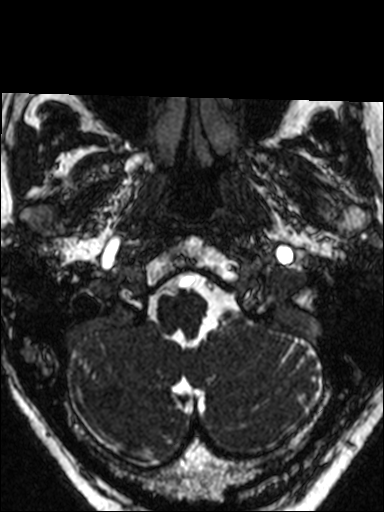
Routine clinical MRI of the inner ear region (axial, 1.5 T), man; right side of the patient on the left.
Slice 25 of 88, high-resolution T2-weighted (CISS) (0.7 mm spacing, numbered from below).
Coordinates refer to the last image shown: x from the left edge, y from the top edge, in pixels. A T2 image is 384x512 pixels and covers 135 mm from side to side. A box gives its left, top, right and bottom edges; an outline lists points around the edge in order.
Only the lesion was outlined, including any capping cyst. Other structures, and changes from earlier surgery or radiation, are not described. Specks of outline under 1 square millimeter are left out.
On the patient's left side there is a vestibular schwannoma: box {"left": 222, "top": 310, "right": 242, "bottom": 325}. It measures 7.7 x 4.7 mm on this slice (longest diameter and the width at right angles to it). This is the lowest slice with a tumor outline.
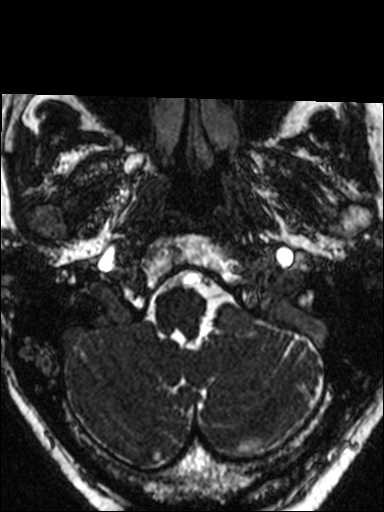
Slice 27 of 88, 1.4 mm higher.
Tumor: box {"left": 214, "top": 302, "right": 254, "bottom": 334}. It measures 14 x 11 mm on this slice (longest diameter and the width at right angles to it). It is darker than the cerebrospinal fluid.
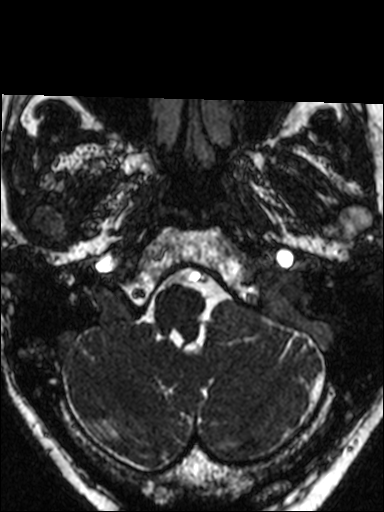
Slice 29 of 88, 1.4 mm higher.
Tumor: box {"left": 209, "top": 301, "right": 262, "bottom": 343}. It measures 20 x 15 mm on this slice (longest diameter and the width at right angles to it). It is darker than the cerebrospinal fluid.
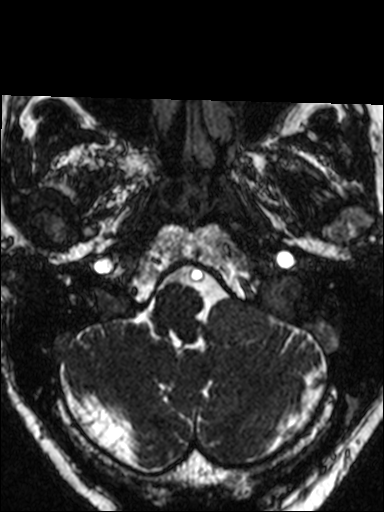
Slice 31 of 88, 1.4 mm higher.
Tumor: box {"left": 208, "top": 299, "right": 269, "bottom": 346}. It measures 22 x 17 mm on this slice (longest diameter and the width at right angles to it). It is darker than the cerebrospinal fluid.
These levels pass through the lower part of a left vestibular schwannoma that spans 43 mm from bottom to top.